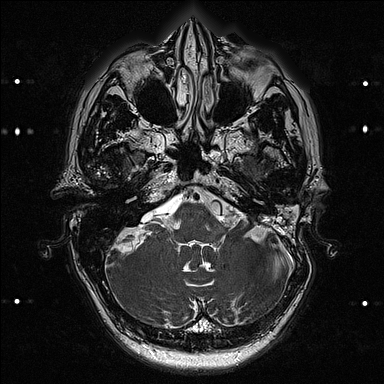
MRI through the posterior fossa, axial plane, 1.5 T. 65-year-old female patient; planning study for stereotactic radiosurgery. Anterior is up and the patient's left is on the viewer's right.
Thin-slice T2-weighted TSE, slice 12 of 40 (counted upward, 1.5 mm apart).
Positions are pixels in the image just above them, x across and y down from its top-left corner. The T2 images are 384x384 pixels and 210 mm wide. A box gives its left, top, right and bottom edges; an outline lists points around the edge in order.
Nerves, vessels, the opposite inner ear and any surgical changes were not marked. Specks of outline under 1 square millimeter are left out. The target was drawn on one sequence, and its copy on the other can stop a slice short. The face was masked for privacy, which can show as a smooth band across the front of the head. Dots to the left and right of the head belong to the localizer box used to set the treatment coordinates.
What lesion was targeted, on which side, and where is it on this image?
There is a left-sided vestibular schwannoma (acoustic neuroma), outline (242,213), (237,224), (232,227), (227,227), (221,223), (224,214), (223,205), (225,204), (228,204), (236,210), (237,212). Longest in-plane diameter 13 mm, perpendicular width 12 mm.
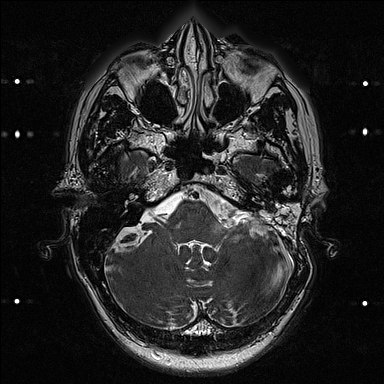
Slice 13 of 40, thin-slice T2-weighted TSE.
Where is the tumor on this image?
Tumor: outline (245,212), (245,214), (237,219), (235,226), (230,228), (223,226), (218,221), (218,216), (220,205), (225,201). Longest in-plane diameter 15 mm, perpendicular width 15 mm.
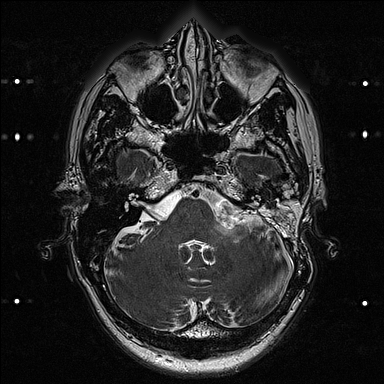
Slice 14 of 40, thin-slice T2-weighted TSE.
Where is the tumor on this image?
Tumor: outline (246,214), (242,216), (237,220), (234,226), (231,229), (222,226), (215,220), (213,216), (219,205), (225,200), (240,207), (243,209), (246,209). Longest in-plane diameter 18 mm, perpendicular width 16 mm.
These levels pass through the lower part of a left vestibular schwannoma (acoustic neuroma) that spans 24 mm from bottom to top.